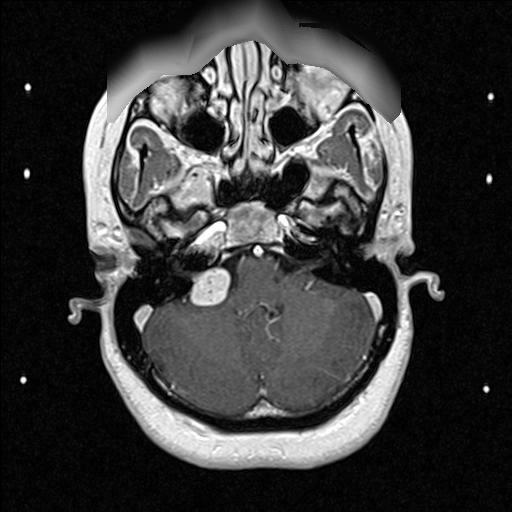
Stereotactic planning MRI (1.5 T), axial, 38-year-old female patient. Standard radiological display.
Contrast-enhanced T1-weighted image, slice 38/120 from the bottom; slice spacing 1.5 mm.
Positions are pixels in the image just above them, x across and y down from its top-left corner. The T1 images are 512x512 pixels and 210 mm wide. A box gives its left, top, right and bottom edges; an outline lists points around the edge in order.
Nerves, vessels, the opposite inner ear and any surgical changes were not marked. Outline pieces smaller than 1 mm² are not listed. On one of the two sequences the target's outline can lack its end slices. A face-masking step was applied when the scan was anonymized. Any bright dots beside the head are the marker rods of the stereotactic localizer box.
Vestibular schwannoma on the right, box left=191, top=268, right=230, bottom=306. It measures 19 x 15 mm on this slice (longest diameter and the width at right angles to it). The lesion enhances fairly homogeneously.
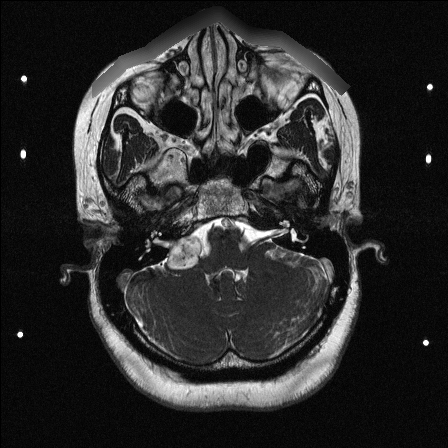
The matching CISS slice (29 of 80).
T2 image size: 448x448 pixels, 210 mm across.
Tumor: box left=167, top=237, right=201, bottom=270. It measures 19 x 15 mm on this slice (longest diameter and the width at right angles to it).
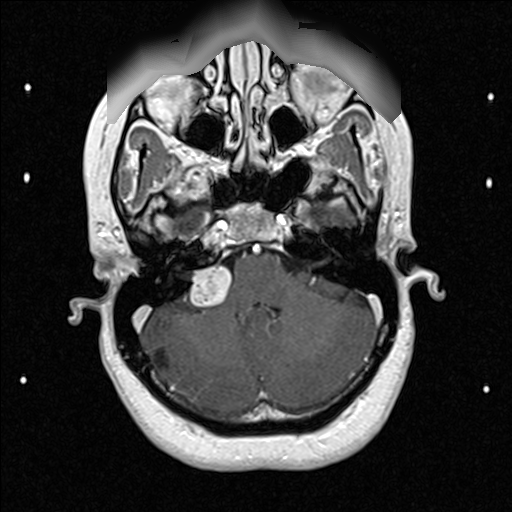
Contrast-enhanced T1-weighted, one slice higher (39/120).
Tumor: box left=190, top=266, right=231, bottom=307. It measures 20 x 17 mm on this slice (longest diameter and the width at right angles to it). It enhances strongly and fairly evenly.
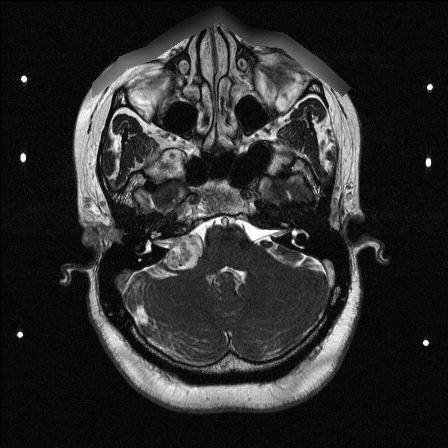
The matching CISS slice (30 of 80).
Tumor: box left=166, top=235, right=202, bottom=271. It measures 20 x 17 mm on this slice (longest diameter and the width at right angles to it).
These levels pass through the middle part of the tumor, which is 16 mm tall in all.